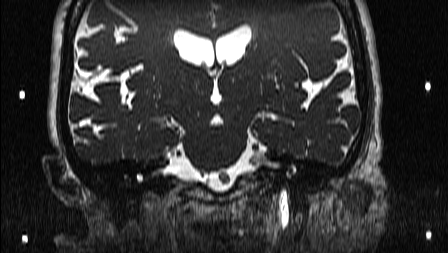
Stereotactic planning MRI (1.5 T), 73-year-old female patient, reformatted in the coronal plane from axial slices. Superior is up; the patient's left is on the viewer's right.
Heavily T2-weighted 3D CISS, coronal plane 1 of 3, front to back.
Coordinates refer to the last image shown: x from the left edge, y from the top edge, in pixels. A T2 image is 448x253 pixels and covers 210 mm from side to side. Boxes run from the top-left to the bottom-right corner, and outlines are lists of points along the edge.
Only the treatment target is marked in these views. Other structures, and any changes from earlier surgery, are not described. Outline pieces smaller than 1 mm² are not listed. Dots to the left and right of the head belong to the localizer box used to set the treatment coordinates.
There is a left-sided vestibular schwannoma, box {"x1": 250, "y1": 151, "x2": 278, "y2": 167}. Transverse 13 mm, craniocaudal 7.5 mm in this plane. It is darker than the cerebrospinal fluid.
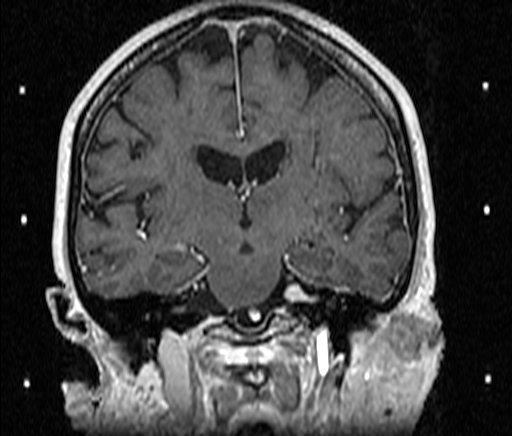
The same plane, contrast-enhanced T1-weighted.
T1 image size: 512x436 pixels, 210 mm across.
Tumor: box {"x1": 285, "y1": 284, "x2": 316, "y2": 302}. Transverse 13 mm, craniocaudal 7.4 mm in this plane. It enhances strongly and fairly evenly.
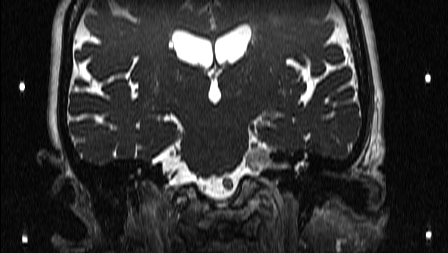
Heavily T2-weighted 3D CISS, coronal plane 2 of 3, front to back.
Tumor: box {"x1": 246, "y1": 145, "x2": 286, "y2": 171}. Transverse 19 mm, craniocaudal 12 mm in this plane.
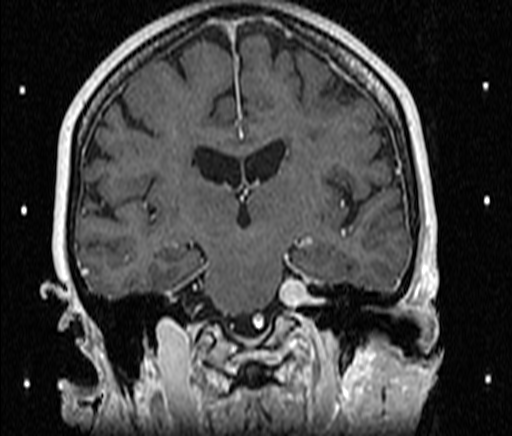
The same plane, contrast-enhanced T1-weighted.
Tumor: box {"x1": 279, "y1": 277, "x2": 325, "y2": 306}. Transverse 19 mm, craniocaudal 12 mm in this plane.
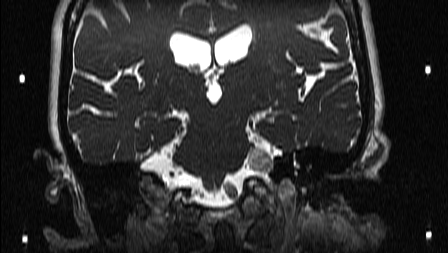
Heavily T2-weighted 3D CISS, coronal plane 3 of 3, front to back.
Tumor: box {"x1": 247, "y1": 146, "x2": 274, "y2": 174}. Transverse 13 mm, craniocaudal 13 mm in this plane. Its signal is lower than that of CSF on this sequence.
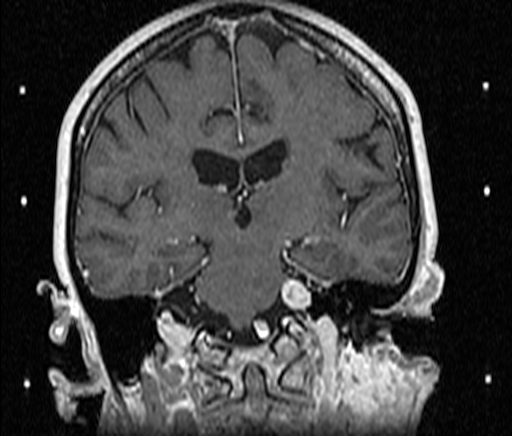
The same plane, contrast-enhanced T1-weighted.
Tumor: box {"x1": 281, "y1": 278, "x2": 311, "y2": 310}. Transverse 12 mm, craniocaudal 13 mm in this plane. It enhances and is brighter than brain.
From the outlines on all axial T1 slices, the tumor spans 19 mm from side to side, 16 mm from front to back and 14 mm from bottom to top; its volume is 1.4 cm³.